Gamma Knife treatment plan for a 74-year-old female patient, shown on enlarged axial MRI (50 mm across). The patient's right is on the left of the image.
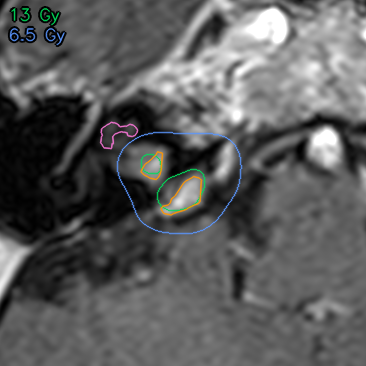
Lower level, contrast-enhanced T1-weighted.
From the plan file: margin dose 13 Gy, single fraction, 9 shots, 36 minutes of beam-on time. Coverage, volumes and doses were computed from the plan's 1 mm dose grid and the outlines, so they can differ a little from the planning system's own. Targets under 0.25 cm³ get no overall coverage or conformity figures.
The orange line is the outline of the target, a right vestibular schwannoma (acoustic neuroma). The green line is the prescription isodose, 13 Gy, and the blue line is half of it, 6.5 Gy. The pink line outlines the right cochlea. The prescription line covers about 84% of the target on this slice. The cochlea lies outside the 6.5 Gy line on this slice.
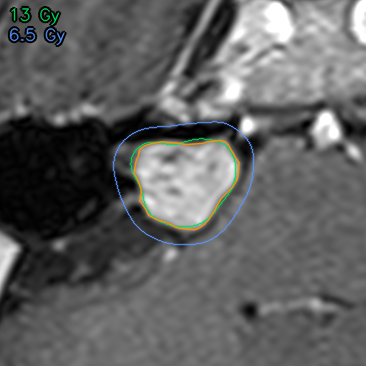
Level of the largest cross-section, contrast-enhanced T1-weighted.
The prescription line covers about 97% of the target on this slice.
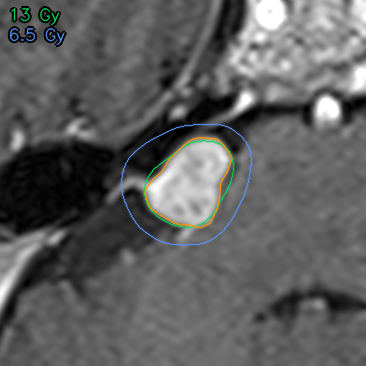
Contrast-enhanced T1-weighted, upper part of the target.
The prescription line covers about 97% of the target on this slice.
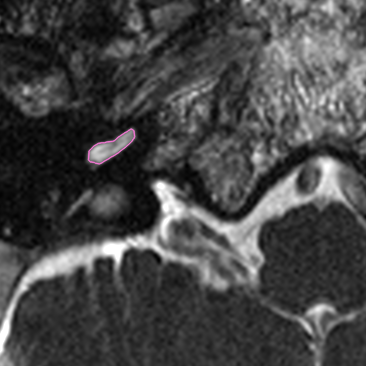
High-resolution T2-weighted (CISS), level of the cochlea.
The cochlea lies outside the 6.5 Gy line on this slice.
The 13 Gy line is the 50% isodose (maximum about 26 Gy). It encloses 0.89 cm³ and covers about 96% of the 0.83 cm³ target, with selectivity near 0.89, a Paddick index near 0.85 and a gradient index near 2.6.
Over all its slices, the cochlea receives a mean dose of about 3.1 Gy and a maximum of about 6.3 Gy.